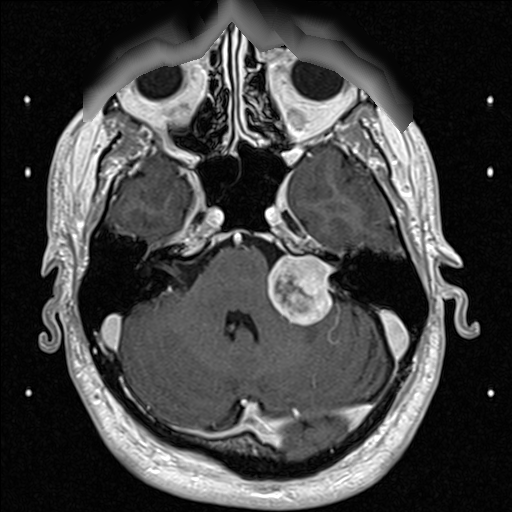
Stereotactic planning MRI (1.5 T), axial, 51-year-old man. Standard radiological display.
Contrast-enhanced T1-weighted 3D gradient-echo, slice 38 of 120 (counted upward, 1.5 mm apart).
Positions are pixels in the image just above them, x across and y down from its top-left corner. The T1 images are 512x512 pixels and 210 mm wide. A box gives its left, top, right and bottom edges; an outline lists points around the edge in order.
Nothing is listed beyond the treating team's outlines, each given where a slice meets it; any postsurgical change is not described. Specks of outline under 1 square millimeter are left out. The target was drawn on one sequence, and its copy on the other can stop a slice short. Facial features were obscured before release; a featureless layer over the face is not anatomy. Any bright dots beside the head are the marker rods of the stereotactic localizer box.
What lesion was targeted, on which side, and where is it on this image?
On the patient's left side there is an acoustic neuroma (vestibular schwannoma): outline (x=284, y=256), (x=312, y=256), (x=335, y=269), (x=328, y=278), (x=328, y=291), (x=332, y=305), (x=320, y=321), (x=307, y=326), (x=294, y=323), (x=282, y=316), (x=273, y=305), (x=268, y=294), (x=268, y=277). It measures 30 x 29 mm on this slice (longest diameter and the width at right angles to it). Enhancement is heterogeneous, with some poorly enhancing parts.
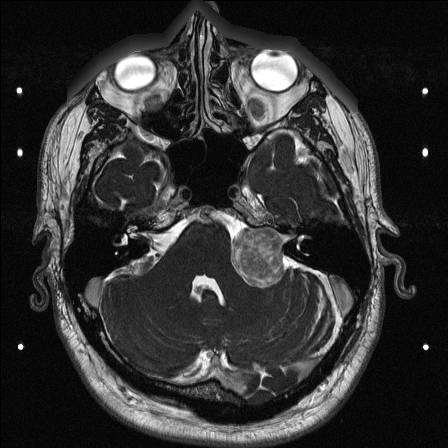
CISS image at about the same level (slice 36 of 80).
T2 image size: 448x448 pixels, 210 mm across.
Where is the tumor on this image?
The tumor on this image: outline (x=289, y=239), (x=282, y=246), (x=285, y=272), (x=272, y=285), (x=264, y=288), (x=253, y=286), (x=242, y=279), (x=231, y=264), (x=231, y=245), (x=240, y=232), (x=247, y=227), (x=270, y=228). It measures 30 x 29 mm on this slice (longest diameter and the width at right angles to it). Its signal is lower than that of CSF on this sequence.
This level passes through the middle part of a left acoustic neuroma (vestibular schwannoma) that spans 26 mm from bottom to top.